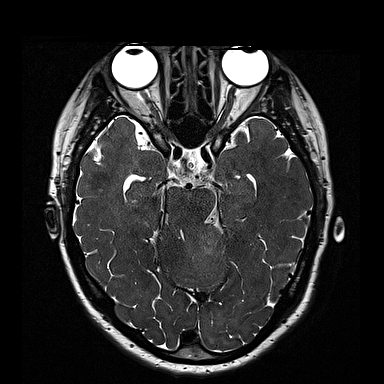
Axial MRI of the internal auditory canals at 3 T in a woman, from routine clinical care. The patient's right is on the left of the image.
Heavily T2-weighted, slice 73 of 80 (counted upward, 0.5 mm apart).
FINDINGS:
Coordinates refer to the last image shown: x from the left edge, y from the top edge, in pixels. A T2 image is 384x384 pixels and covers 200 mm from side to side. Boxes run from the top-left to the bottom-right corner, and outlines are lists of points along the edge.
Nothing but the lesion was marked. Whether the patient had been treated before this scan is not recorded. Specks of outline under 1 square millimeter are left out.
Left vestibular schwannoma: outline (x=203, y=224), (x=199, y=228), (x=199, y=233), (x=197, y=235), (x=197, y=245), (x=198, y=245), (x=199, y=250), (x=208, y=251), (x=210, y=249), (x=215, y=248), (x=216, y=243), (x=219, y=241), (x=222, y=234), (x=218, y=228), (x=212, y=226), (x=211, y=224). On this slice it is 15 mm along its longest axis and 13 mm across. Its signal is lower than that of CSF on this sequence.
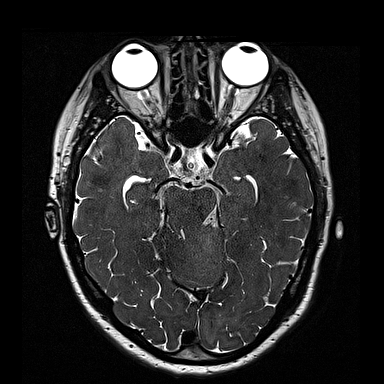
Slice 75 of 80.
Tumor: outline (x=201, y=226), (x=199, y=228), (x=199, y=232), (x=198, y=232), (x=198, y=247), (x=199, y=247), (x=199, y=249), (x=204, y=253), (x=218, y=252), (x=220, y=250), (x=221, y=243), (x=222, y=243), (x=222, y=237), (x=220, y=234), (x=220, y=229), (x=217, y=229), (x=211, y=225). On this slice it is 16 mm along its longest axis and 15 mm across. Compared with the bright fluid it appears gray.
Summary:
These levels pass through the upper part of a left vestibular schwannoma that spans 35 mm from bottom to top.